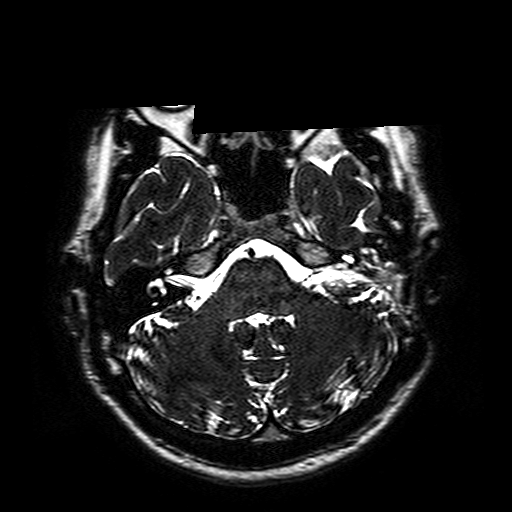
Routine MRI of the internal auditory meatuses and cerebellopontine angles, axial plane, 1.5 T, male patient. The patient's left is on the viewer's right.
Slice 56 of 85, T2-weighted 3D DRIVE (0.6 mm spacing, numbered from below).
Findings:
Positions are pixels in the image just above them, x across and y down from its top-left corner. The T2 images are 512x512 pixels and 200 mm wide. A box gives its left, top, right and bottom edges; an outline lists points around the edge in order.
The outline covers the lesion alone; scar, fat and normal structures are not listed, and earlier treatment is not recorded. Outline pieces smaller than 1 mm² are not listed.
There is a left-sided vestibular schwannoma, box [314, 272, 318, 275]. It measures 1.7 x 1.5 mm on this slice (longest diameter and the width at right angles to it). This is the lowest slice with a tumor outline.
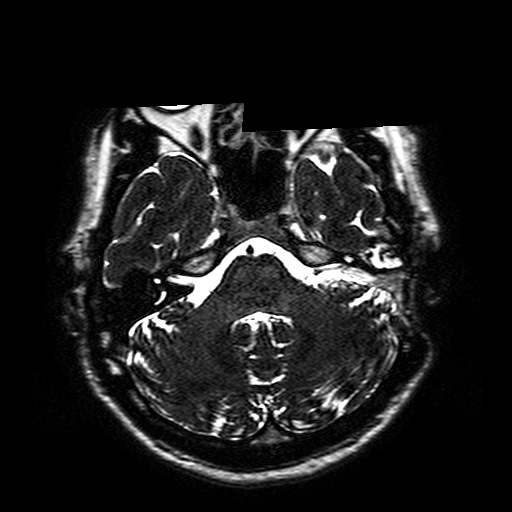
1.2 mm higher: slice 58/85.
Schwannoma, box [315, 270, 321, 276]. It measures 3 x 2.3 mm on this slice (longest diameter and the width at right angles to it).
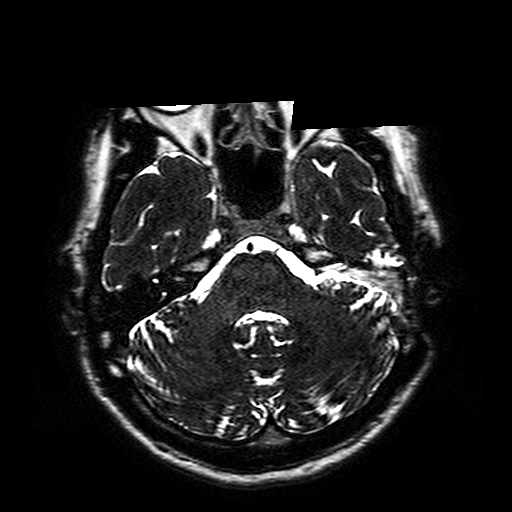
1.2 mm higher: slice 60/85.
Schwannoma, box [315, 270, 322, 275]. It measures 2.8 x 2.2 mm on this slice (longest diameter and the width at right angles to it).
IMPRESSION:
These levels pass through most of a left vestibular schwannoma that spans 3.6 mm from bottom to top.